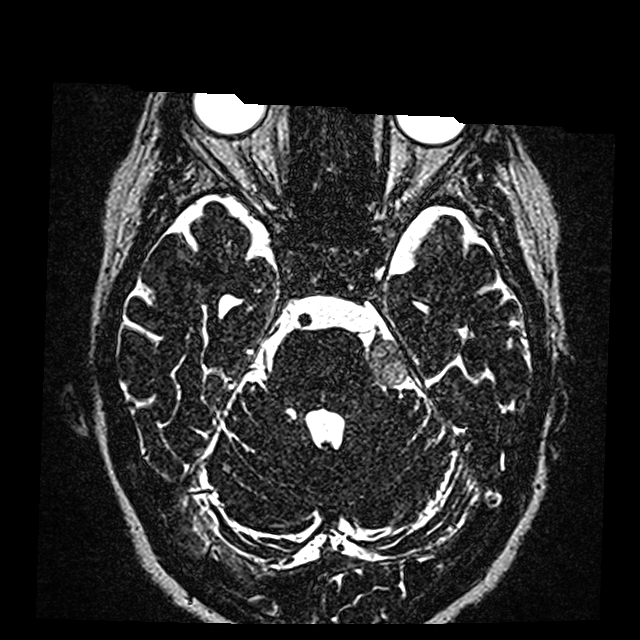
Routine clinical MRI of the inner ear region (axial, 1.5 T), woman; right side of the patient on the left.
Slice 42 of 72, T2-weighted 3D SPACE (0.6 mm spacing, numbered from below).
FINDINGS:
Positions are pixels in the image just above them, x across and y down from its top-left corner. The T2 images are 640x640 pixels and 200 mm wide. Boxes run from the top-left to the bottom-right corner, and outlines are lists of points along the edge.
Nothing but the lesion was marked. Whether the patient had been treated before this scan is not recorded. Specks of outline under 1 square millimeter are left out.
On the patient's left side there is a vestibular schwannoma: outline (x=377, y=340), (x=371, y=348), (x=371, y=364), (x=369, y=366), (x=371, y=374), (x=374, y=378), (x=378, y=379), (x=379, y=383), (x=382, y=385), (x=398, y=385), (x=405, y=378), (x=406, y=355), (x=399, y=344), (x=390, y=340). Longest in-plane diameter 16 mm, perpendicular width 12 mm. It is darker than the cerebrospinal fluid.
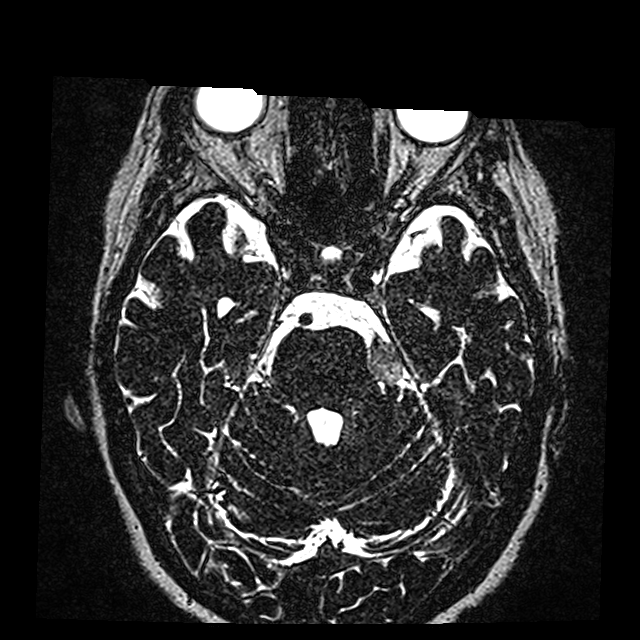
Slice 44 of 72, 1.2 mm higher.
The tumor on this image: outline (x=379, y=338), (x=376, y=342), (x=372, y=343), (x=371, y=346), (x=371, y=374), (x=374, y=378), (x=391, y=384), (x=401, y=376), (x=401, y=357), (x=398, y=355), (x=393, y=344), (x=389, y=344). Longest in-plane diameter 15 mm, perpendicular width 10 mm.
Impression:
These levels pass through the upper part of a left vestibular schwannoma that spans 17 mm from bottom to top.